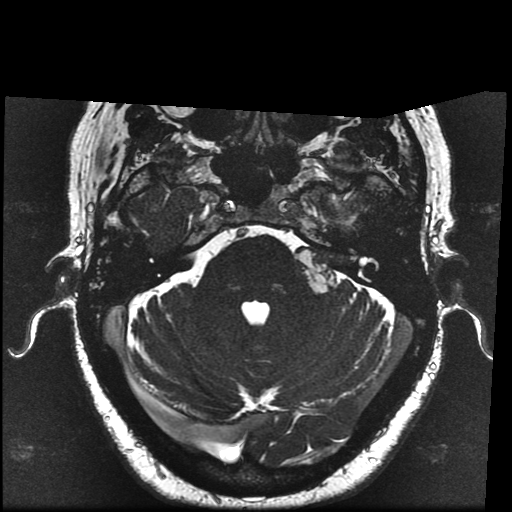
Axial MRI of the internal auditory canals at 1.5 T in a female patient, from routine clinical care. The patient's right is on the left of the image.
Heavily T2-weighted 3D FIESTA image, slice 32/64 from the bottom; slice spacing 0.5 mm.
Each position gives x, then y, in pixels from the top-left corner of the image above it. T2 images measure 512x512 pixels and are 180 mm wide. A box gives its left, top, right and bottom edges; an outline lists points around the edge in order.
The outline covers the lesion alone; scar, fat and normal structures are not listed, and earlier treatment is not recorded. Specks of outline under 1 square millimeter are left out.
Acoustic neuroma (vestibular schwannoma) on the left, outline (299, 246), (294, 254), (295, 271), (305, 279), (311, 291), (316, 295), (321, 295), (335, 289), (336, 273), (331, 267), (331, 264), (345, 261), (346, 255), (317, 251), (308, 246). Longest in-plane diameter 20 mm, perpendicular width 18 mm.
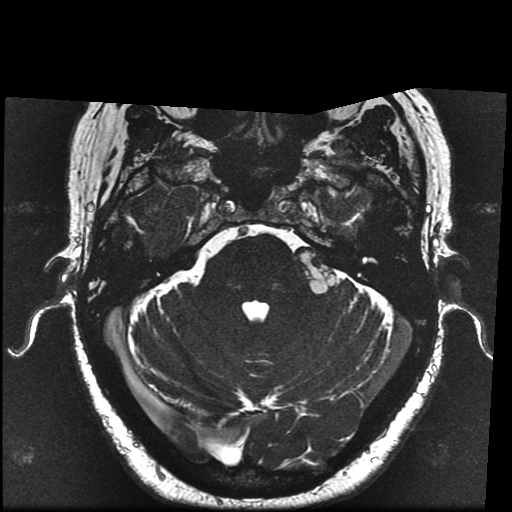
Slice 34 of 64, 1 mm higher.
The tumor on this image: outline (299, 247), (293, 254), (293, 260), (297, 269), (313, 295), (325, 295), (334, 287), (334, 284), (336, 283), (336, 273), (323, 260), (323, 256), (317, 248). Longest in-plane diameter 19 mm, perpendicular width 11 mm.
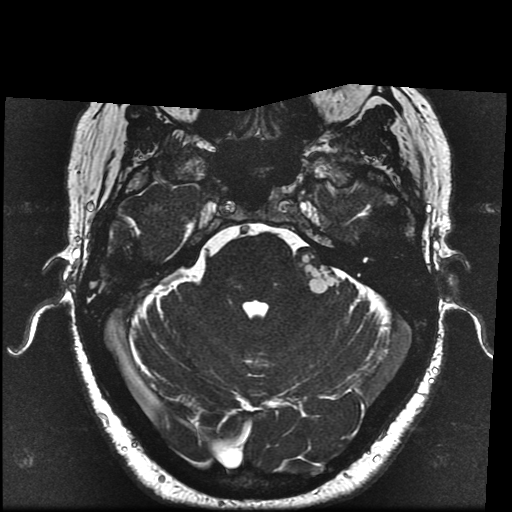
Slice 36 of 64, 1 mm higher.
The tumor on this image: outline (297, 248), (295, 252), (294, 265), (311, 292), (315, 295), (323, 295), (325, 292), (332, 289), (335, 283), (335, 272), (332, 267), (326, 264), (319, 253), (311, 247). Longest in-plane diameter 19 mm, perpendicular width 11 mm.
These levels pass through the middle part of the tumor, which is 22 mm tall in all.